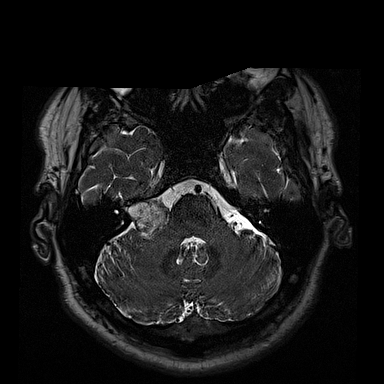
Routine clinical MRI of the inner ear region (axial, 3 T), man; right side of the patient on the left.
T2-weighted 3D SPACE, slice 29 of 60 (counted upward, 0.5 mm apart).
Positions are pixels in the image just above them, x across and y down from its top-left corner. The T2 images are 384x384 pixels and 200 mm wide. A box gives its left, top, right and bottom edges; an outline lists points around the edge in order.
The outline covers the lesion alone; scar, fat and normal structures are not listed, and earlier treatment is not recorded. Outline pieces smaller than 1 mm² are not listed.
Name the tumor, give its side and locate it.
On the patient's right side there is a vestibular schwannoma: outline (162, 200), (142, 200), (127, 208), (128, 214), (134, 220), (137, 230), (141, 233), (144, 239), (152, 238), (152, 236), (167, 225), (171, 218), (171, 211), (168, 210), (168, 207), (165, 207). It measures 23 x 22 mm on this slice (longest diameter and the width at right angles to it). Compared with the bright fluid it appears gray.
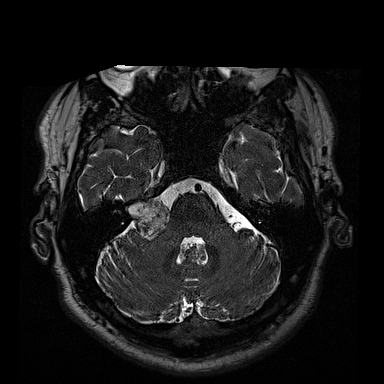
1 mm higher: slice 31/60.
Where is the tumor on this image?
Schwannoma, outline (154, 197), (149, 201), (139, 201), (134, 205), (126, 207), (127, 215), (135, 220), (137, 229), (142, 238), (152, 240), (159, 235), (169, 223), (171, 214), (169, 213), (168, 208), (163, 205), (161, 198). It measures 24 x 23 mm on this slice (longest diameter and the width at right angles to it).
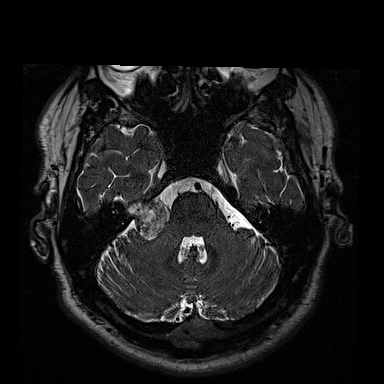
1 mm higher: slice 33/60.
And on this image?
Schwannoma, outline (131, 203), (128, 206), (128, 213), (134, 216), (135, 224), (142, 238), (145, 238), (146, 240), (154, 239), (159, 232), (161, 232), (164, 226), (167, 225), (170, 218), (169, 208), (160, 201), (150, 203), (139, 201), (136, 203). It measures 23 x 22 mm on this slice (longest diameter and the width at right angles to it).
These levels pass through the middle part of the tumor, which is 22 mm tall in all.